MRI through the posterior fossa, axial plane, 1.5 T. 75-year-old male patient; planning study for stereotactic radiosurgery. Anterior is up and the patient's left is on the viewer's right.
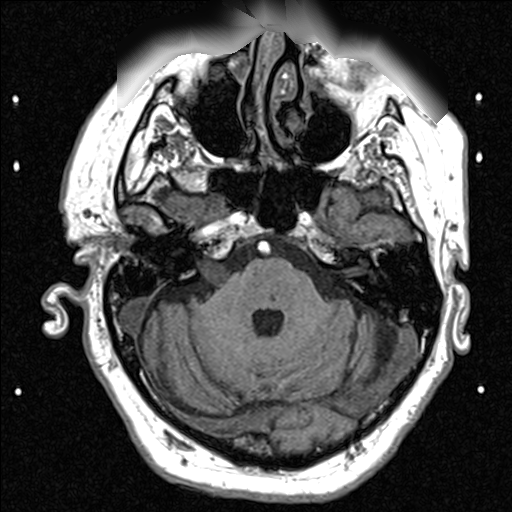
T1-weighted image, slice 33/120 from the bottom; slice spacing 1.5 mm.
FINDINGS:
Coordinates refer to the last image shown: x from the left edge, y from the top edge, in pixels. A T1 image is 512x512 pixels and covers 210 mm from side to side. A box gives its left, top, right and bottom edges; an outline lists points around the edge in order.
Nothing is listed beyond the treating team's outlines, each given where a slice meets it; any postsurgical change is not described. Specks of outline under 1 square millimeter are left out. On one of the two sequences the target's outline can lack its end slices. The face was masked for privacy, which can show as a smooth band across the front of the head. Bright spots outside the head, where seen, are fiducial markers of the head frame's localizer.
Vestibular schwannoma on the right, box (x1=193 y1=259 x2=226 y2=284). Longest in-plane diameter 15 mm, perpendicular width 9.5 mm.
Cochlea on the right, box (x1=174 y1=248 x2=184 y2=253).
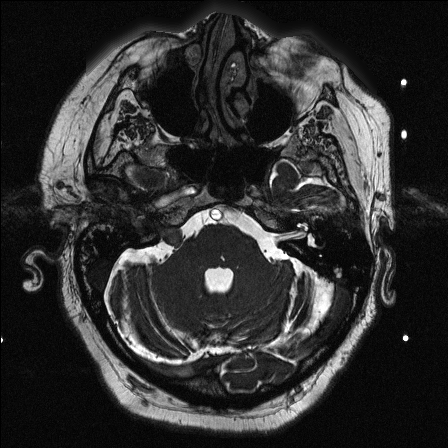
Nearly the same level, thin-slice T2-weighted CISS, slice 25/80.
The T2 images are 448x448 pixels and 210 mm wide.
Schwannoma, box (x1=154 y1=225 x2=182 y2=247). Longest in-plane diameter 14 mm, perpendicular width 9.5 mm. Its signal is lower than that of CSF on this sequence.
Cochlea on the right, box (x1=137 y1=215 x2=145 y2=219).
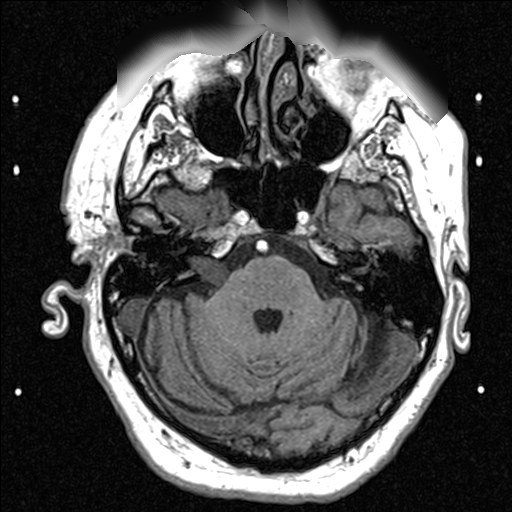
T1-weighted, one slice higher (34/120).
Schwannoma, box (x1=187 y1=254 x2=227 y2=284). Longest in-plane diameter 18 mm, perpendicular width 10 mm.
Cochlea on the right, box (x1=171 y1=245 x2=187 y2=254).
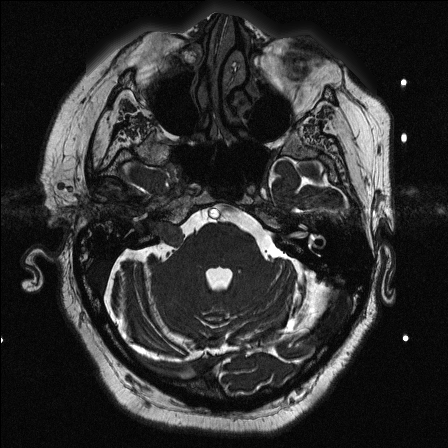
Nearly the same level, thin-slice T2-weighted CISS, slice 26/80.
Schwannoma, box (x1=149 y1=220 x2=183 y2=246). Longest in-plane diameter 18 mm, perpendicular width 9.9 mm.
Cochlea on the right, box (x1=133 y1=213 x2=148 y2=221).
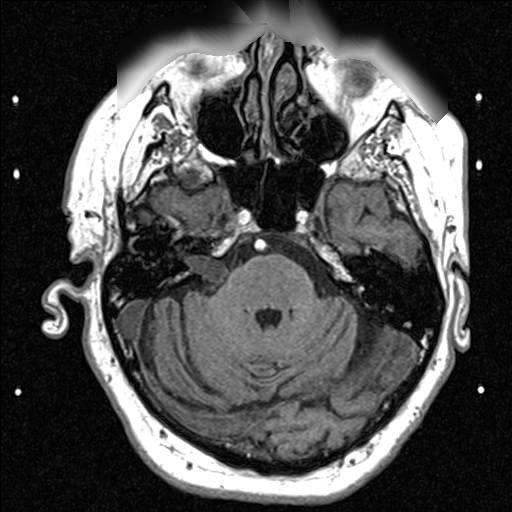
T1-weighted, one slice higher (35/120).
Schwannoma, box (x1=184 y1=254 x2=226 y2=284). Longest in-plane diameter 18 mm, perpendicular width 9.8 mm.
Cochlea on the right, 2 parts, box (x1=175 y1=243 x2=183 y2=249); box (x1=183 y1=244 x2=188 y2=250).
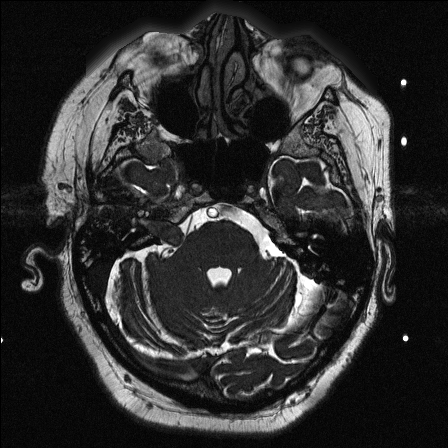
Nearly the same level, thin-slice T2-weighted CISS, slice 27/80.
Schwannoma, box (x1=145 y1=220 x2=182 y2=246). Longest in-plane diameter 19 mm, perpendicular width 9.9 mm. Its signal is lower than that of CSF on this sequence.
Cochlea on the right, box (x1=138 y1=210 x2=149 y2=217).
IMPRESSION:
Largest axial size 19 x 9.9 mm, craniocaudal extent 14 mm, volume 1.0 cm³ (from the T2 outlines on all slices).
The shortest distance from the tumor to the cochlea, over all slices, is 2.2 mm.